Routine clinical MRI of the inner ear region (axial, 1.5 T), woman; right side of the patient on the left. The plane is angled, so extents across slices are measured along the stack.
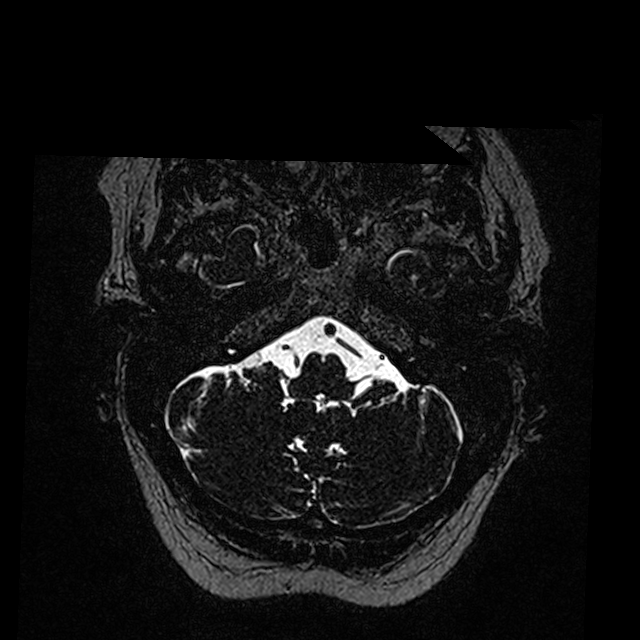
Slice 22 of 72, high-resolution T2-weighted (SPACE) (0.6 mm spacing, numbered from below).
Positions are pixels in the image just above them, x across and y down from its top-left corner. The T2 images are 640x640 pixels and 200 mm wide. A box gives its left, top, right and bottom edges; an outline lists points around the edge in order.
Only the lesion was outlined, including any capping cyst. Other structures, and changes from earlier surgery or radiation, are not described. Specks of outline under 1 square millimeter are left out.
On the patient's right side there is a vestibular schwannoma: box {"left": 243, "top": 353, "right": 261, "bottom": 368}. It measures 6.6 x 4.1 mm on this slice (longest diameter and the width at right angles to it).
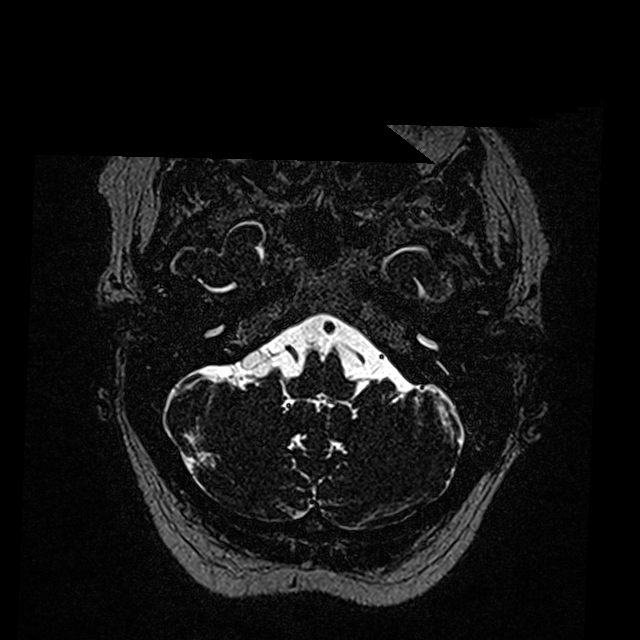
1.2 mm higher: slice 24/72.
Schwannoma, box {"left": 242, "top": 351, "right": 273, "bottom": 377}. It measures 10 x 8.5 mm on this slice (longest diameter and the width at right angles to it).
These levels pass through the lower part of the tumor, which is 17 mm tall in all.